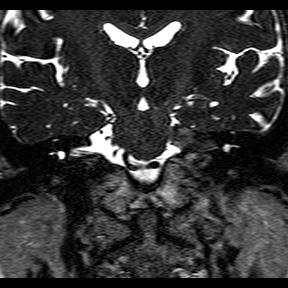
Coronal MRI of the internal auditory canals at 1.5 T in a female patient, from routine clinical care. The patient's right is on the left of the image. The plane is angled, so extents across slices are measured along the stack.
High-resolution T2-weighted (DRIVE), slice 24 of 45 (counted from the front, 0.7 mm apart).
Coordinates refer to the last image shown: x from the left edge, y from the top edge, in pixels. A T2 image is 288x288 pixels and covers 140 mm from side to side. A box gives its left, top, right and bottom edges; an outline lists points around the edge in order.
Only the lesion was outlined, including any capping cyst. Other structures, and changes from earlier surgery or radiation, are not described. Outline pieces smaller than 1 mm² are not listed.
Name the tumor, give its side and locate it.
Left vestibular schwannoma: outline (167,131), (170,134), (169,140), (172,140), (171,144), (178,146), (179,149), (193,148), (193,150), (198,150), (198,148), (215,147), (213,144), (205,144), (199,138), (194,138), (191,129), (183,125), (171,127), (171,130). It measures 24 x 12 mm on this slice (longest diameter and the width at right angles to it). It is darker than the cerebrospinal fluid.
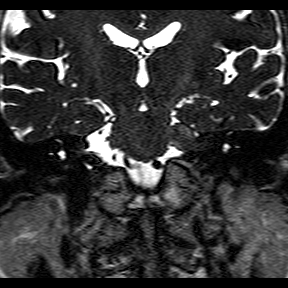
Slice 26 of 45, 1.4 mm further back.
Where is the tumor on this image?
Schwannoma, outline (167,131), (169,141), (171,141), (170,146), (176,146), (176,149), (183,152), (200,150), (205,146), (214,147), (214,145), (201,144), (197,141), (193,130), (187,128), (187,125), (176,123). It measures 24 x 13 mm on this slice (longest diameter and the width at right angles to it).
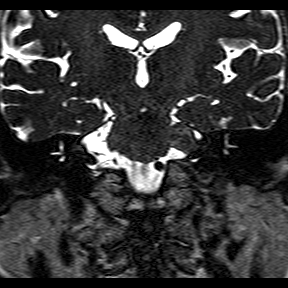
Slice 28 of 45, 1.4 mm further back.
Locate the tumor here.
Schwannoma, outline (166,132), (170,141), (169,146), (182,150), (187,154), (199,150), (200,146), (207,146), (196,142), (193,130), (189,128), (188,125), (177,123), (175,126), (170,127), (170,130). It measures 21 x 13 mm on this slice (longest diameter and the width at right angles to it). It is darker than the cerebrospinal fluid.
The tumor is at its largest in this plane on slice 24: 24 x 12 mm. Over all slices it spans 17 mm from front to back, with a volume of 1.6 cm³.